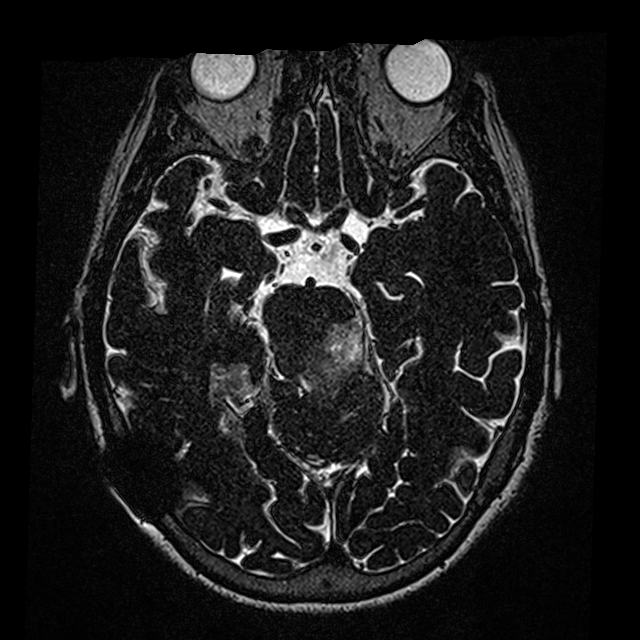
Routine clinical MRI of the inner ear region (axial, 1.5 T), female patient; right side of the patient on the left.
Heavily T2-weighted image, slice 85/104 from the bottom; slice spacing 0.6 mm.
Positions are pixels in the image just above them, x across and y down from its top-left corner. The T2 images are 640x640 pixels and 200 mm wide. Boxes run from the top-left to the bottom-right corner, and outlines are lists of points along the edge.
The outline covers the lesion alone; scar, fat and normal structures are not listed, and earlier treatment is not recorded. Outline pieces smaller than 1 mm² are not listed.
Left vestibular schwannoma: box left=330, top=322, right=364, bottom=368. It measures 15 x 11 mm on this slice (longest diameter and the width at right angles to it).
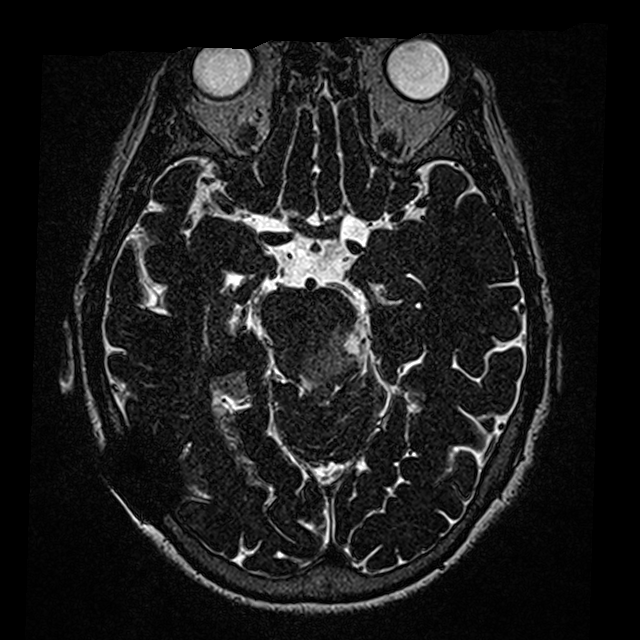
Slice 87 of 104.
The tumor on this image: box left=344, top=330, right=363, bottom=355. It measures 7.9 x 6.2 mm on this slice (longest diameter and the width at right angles to it).
These levels pass through the upper part of the tumor, which is 44 mm tall in all.